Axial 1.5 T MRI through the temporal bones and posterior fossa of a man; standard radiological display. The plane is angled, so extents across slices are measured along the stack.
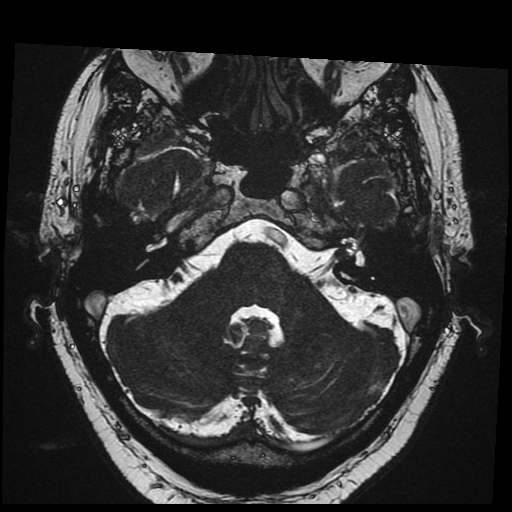
Heavily T2-weighted 3D FIESTA, slice 37 of 64 (counted upward, 0.5 mm apart).
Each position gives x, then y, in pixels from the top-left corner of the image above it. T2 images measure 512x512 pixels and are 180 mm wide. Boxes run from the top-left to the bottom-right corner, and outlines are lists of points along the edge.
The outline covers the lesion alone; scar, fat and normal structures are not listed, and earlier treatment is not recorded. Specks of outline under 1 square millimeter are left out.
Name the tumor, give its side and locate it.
There is a left-sided vestibular schwannoma, box (x1=334 y1=248 x2=348 y2=260). On this slice it is 5.2 mm along its longest axis and 4.5 mm across.
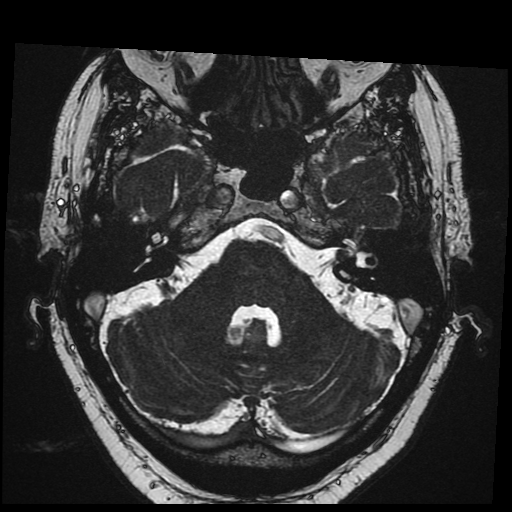
1 mm higher: slice 39/64.
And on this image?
Tumor: box (x1=336 y1=249 x2=348 y2=260). On this slice it is 5.4 mm along its longest axis and 4 mm across.
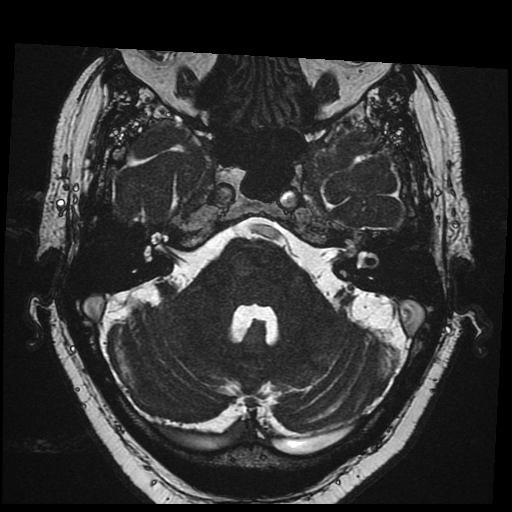
1 mm higher: slice 41/64.
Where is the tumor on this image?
Tumor: box (x1=338 y1=251 x2=346 y2=258). On this slice it is 3.3 mm along its longest axis and 3 mm across. The tumor's outline ends on this slice.
The tumor is at its widest on slice 39: 5.4 x 4 mm. Over all slices it is 3 mm tall, with a volume of 0.04 cm³.